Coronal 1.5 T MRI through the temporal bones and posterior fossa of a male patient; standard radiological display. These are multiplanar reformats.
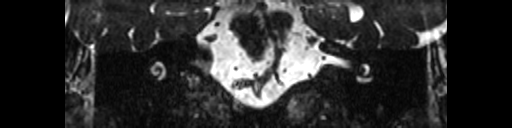
Thin-slice T2-weighted CISS, slice 17 of 75 (counted from the front, 0.4 mm apart).
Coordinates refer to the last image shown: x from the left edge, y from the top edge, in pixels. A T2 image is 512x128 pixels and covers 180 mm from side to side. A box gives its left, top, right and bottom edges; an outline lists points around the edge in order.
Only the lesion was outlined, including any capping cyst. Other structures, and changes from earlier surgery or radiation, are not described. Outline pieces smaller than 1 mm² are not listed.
Acoustic neuroma (vestibular schwannoma) on the right, box [188, 46, 214, 72]. Longest in-plane diameter 10 mm, perpendicular width 8.5 mm. Compared with the bright fluid it appears gray.
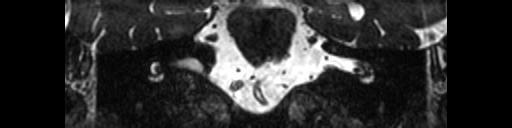
1.2 mm further back: slice 20/75.
Schwannoma, outline (218, 48), (215, 44), (200, 43), (197, 39), (193, 51), (182, 53), (176, 57), (176, 63), (171, 67), (164, 67), (161, 71), (188, 70), (190, 73), (195, 73), (196, 75), (210, 75), (214, 65), (217, 63), (218, 56), (216, 52). Longest in-plane diameter 22 mm, perpendicular width 13 mm.
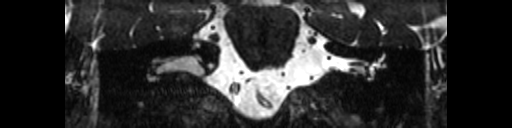
1.2 mm further back: slice 23/75.
Schwannoma, box [152, 39, 221, 78]. Longest in-plane diameter 25 mm, perpendicular width 14 mm.
These levels pass through the front part of the tumor, which measures 24 mm from front to back in all.